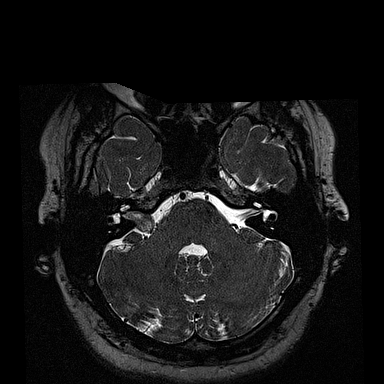
Routine MRI of the internal auditory meatuses and cerebellopontine angles, axial plane, 3 T, man. The patient's left is on the viewer's right.
Slice 29 of 56, high-resolution T2-weighted (SPACE) (0.5 mm spacing, numbered from below).
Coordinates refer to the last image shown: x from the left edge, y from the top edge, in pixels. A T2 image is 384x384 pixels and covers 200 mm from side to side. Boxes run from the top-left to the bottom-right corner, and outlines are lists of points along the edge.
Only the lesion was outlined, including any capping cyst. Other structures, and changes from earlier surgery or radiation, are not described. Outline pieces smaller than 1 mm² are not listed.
Right vestibular schwannoma: box [126, 211, 155, 233]. It measures 17 x 9.9 mm on this slice (longest diameter and the width at right angles to it). Compared with the bright fluid it appears gray.
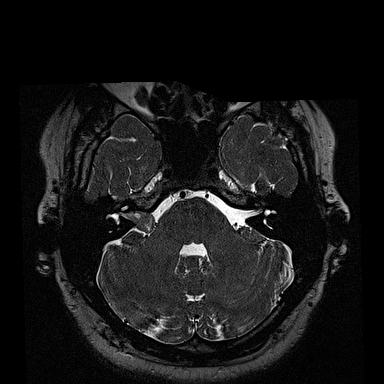
Slice 31 of 56, 1 mm higher.
Tumor: box [126, 211, 155, 234]. It measures 16 x 11 mm on this slice (longest diameter and the width at right angles to it).
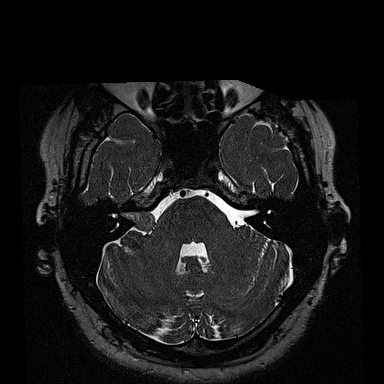
Slice 33 of 56, 1 mm higher.
Tumor: box [120, 211, 155, 231]. It measures 19 x 11 mm on this slice (longest diameter and the width at right angles to it).
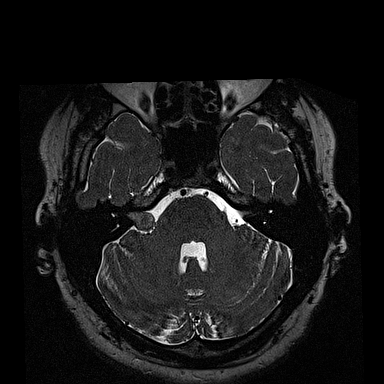
Slice 35 of 56, 1 mm higher.
Tumor: box [127, 211, 155, 230]. It measures 16 x 11 mm on this slice (longest diameter and the width at right angles to it). Compared with the bright fluid it appears gray.
These levels pass through the middle part of a right vestibular schwannoma that spans 12 mm from bottom to top.